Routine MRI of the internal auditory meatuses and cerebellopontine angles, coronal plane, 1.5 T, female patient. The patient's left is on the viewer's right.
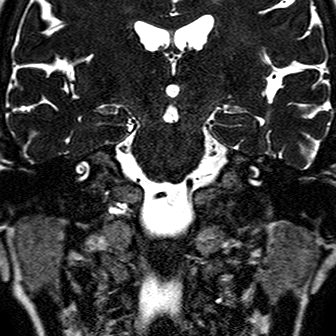
Slice 16 of 40, heavily T2-weighted (0.7 mm spacing, numbered from anterior to posterior).
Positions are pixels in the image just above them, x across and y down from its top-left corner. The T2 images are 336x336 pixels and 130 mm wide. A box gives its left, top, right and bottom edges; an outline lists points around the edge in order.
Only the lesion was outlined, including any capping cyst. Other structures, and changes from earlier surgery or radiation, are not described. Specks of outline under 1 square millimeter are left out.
There is a left-sided vestibular schwannoma, box {"left": 246, "top": 170, "right": 254, "bottom": 176}. Longest in-plane diameter 3.3 mm, perpendicular width 3.1 mm.
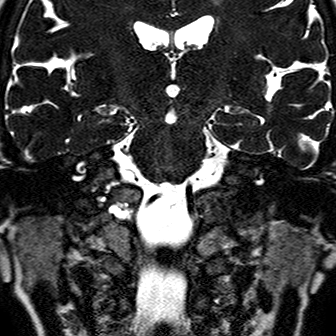
Slice 18 of 40.
Tumor: box {"left": 237, "top": 164, "right": 255, "bottom": 176}. Longest in-plane diameter 7.4 mm, perpendicular width 4.9 mm.
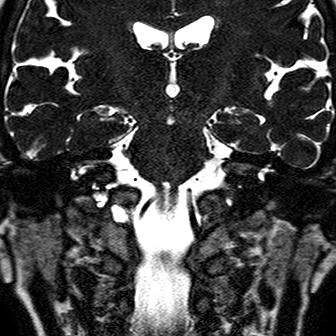
Slice 20 of 40.
Tumor: box {"left": 221, "top": 160, "right": 258, "bottom": 176}. Longest in-plane diameter 14 mm, perpendicular width 5.7 mm. Compared with the bright fluid it appears gray.
The tumor is at its largest in this plane on slice 20: 14 x 5.7 mm. Over all slices it spans 9.1 mm from front to back, with a volume of 0.23 cm³.